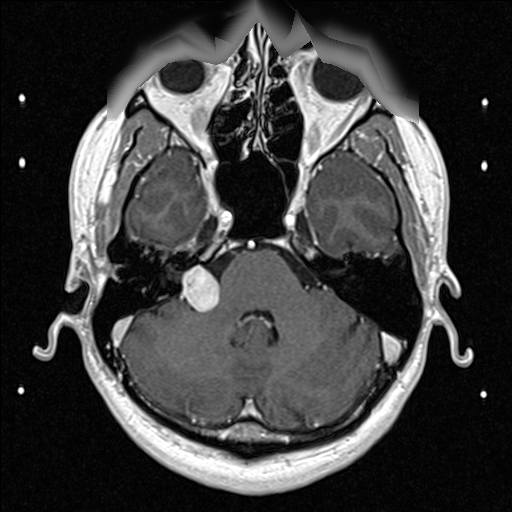
Stereotactic planning MRI (1.5 T), axial, 34-year-old male patient. Standard radiological display.
Contrast-enhanced T1-weighted 3D gradient-echo, slice 40 of 120 (counted upward, 1.5 mm apart).
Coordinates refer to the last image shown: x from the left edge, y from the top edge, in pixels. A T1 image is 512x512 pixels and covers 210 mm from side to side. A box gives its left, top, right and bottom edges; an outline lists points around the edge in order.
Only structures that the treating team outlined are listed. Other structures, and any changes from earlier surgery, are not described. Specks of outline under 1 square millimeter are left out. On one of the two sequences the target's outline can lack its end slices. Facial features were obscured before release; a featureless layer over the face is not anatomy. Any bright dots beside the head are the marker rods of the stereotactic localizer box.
Vestibular schwannoma on the right, outline (205, 313), (198, 312), (185, 298), (183, 291), (184, 274), (198, 265), (210, 273), (220, 287), (218, 304), (211, 310). On this slice it is 20 mm along its longest axis and 15 mm across. It enhances strongly and fairly evenly.
Cochlea on the right, 2 parts, box [164, 262, 173, 271]; box [173, 264, 178, 268].
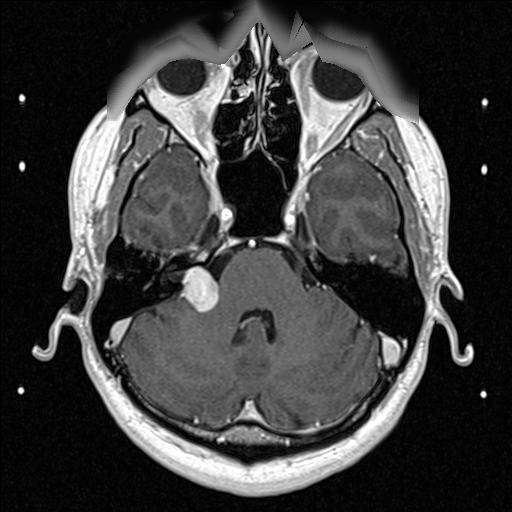
Next slice up, contrast-enhanced T1-weighted 3D gradient-echo (41 of 120).
Tumor: outline (204, 312), (199, 312), (186, 298), (184, 290), (185, 286), (182, 282), (186, 272), (195, 267), (201, 267), (208, 272), (218, 286), (217, 303), (213, 308). On this slice it is 19 mm along its longest axis and 14 mm across. Enhancement is strong and mostly uniform.
Cochlea on the right, box [165, 264, 177, 272].
Largest axial size 20 x 15 mm, craniocaudal extent 15 mm, volume 1.9 cm³ (from the T1 outlines on all slices).
At their closest over all slices, the outlines of the tumor and the cochlea are 3.9 mm apart.